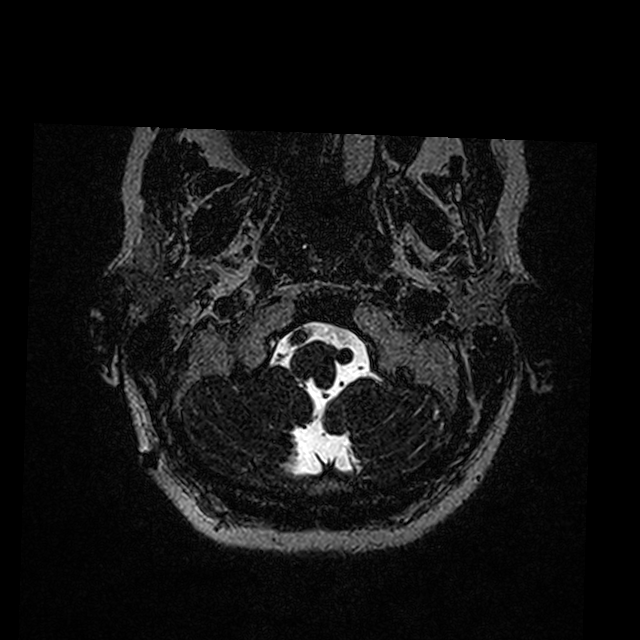
Axial MRI of the internal auditory canals at 1.5 T in a female patient, from routine clinical care. The patient's right is on the left of the image.
Slice 16 of 104, heavily T2-weighted (0.6 mm spacing, numbered from below).
Findings:
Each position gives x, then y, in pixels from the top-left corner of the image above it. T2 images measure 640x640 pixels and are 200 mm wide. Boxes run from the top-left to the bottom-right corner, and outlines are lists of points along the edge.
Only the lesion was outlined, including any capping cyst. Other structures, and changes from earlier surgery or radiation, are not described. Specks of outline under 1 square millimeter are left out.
There is a left-sided vestibular schwannoma, box [336, 330, 352, 346]. It measures 6.1 x 3 mm on this slice (longest diameter and the width at right angles to it). This is the lowest slice with a tumor outline.
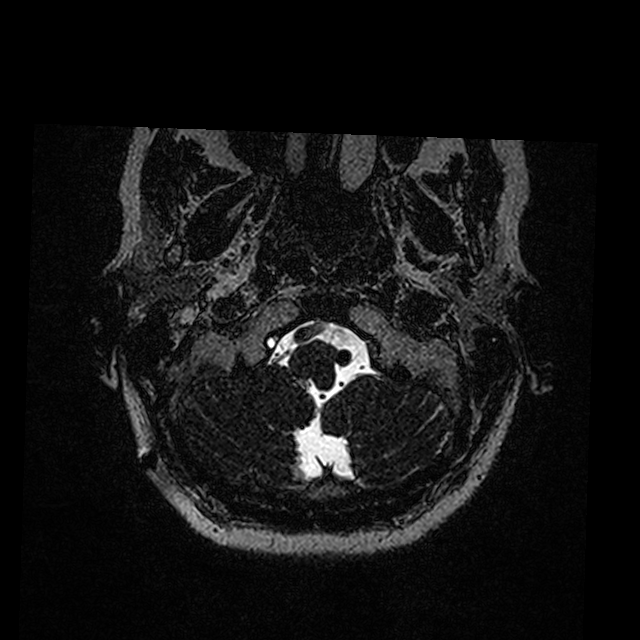
1.2 mm higher: slice 18/104.
The tumor on this image: box [337, 334, 355, 346]. It measures 5.9 x 3.1 mm on this slice (longest diameter and the width at right angles to it).
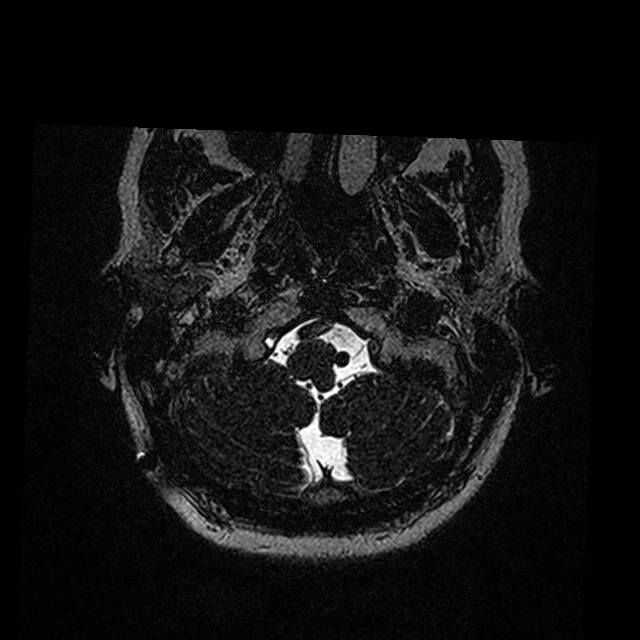
1.2 mm higher: slice 20/104.
The tumor on this image: outline (334, 332), (333, 339), (336, 343), (338, 343), (342, 346), (346, 346), (348, 348), (352, 347), (353, 342), (355, 340), (354, 336), (352, 336), (348, 332), (344, 332), (341, 330). It measures 7.3 x 5.2 mm on this slice (longest diameter and the width at right angles to it).
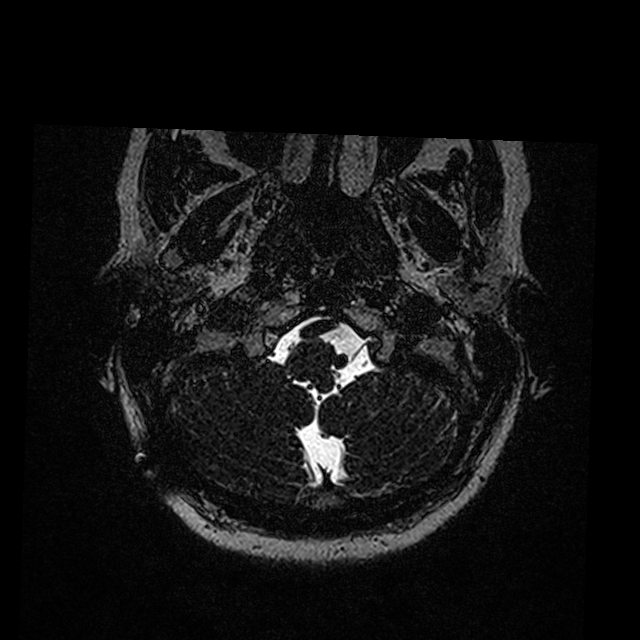
1.2 mm higher: slice 22/104.
The tumor on this image: outline (336, 334), (334, 337), (335, 346), (341, 350), (346, 351), (346, 352), (354, 350), (355, 347), (359, 343), (358, 339), (356, 337), (352, 336), (348, 332). It measures 8 x 6.2 mm on this slice (longest diameter and the width at right angles to it).
IMPRESSION:
These levels pass through the lower part of a left vestibular schwannoma that spans 44 mm from bottom to top.